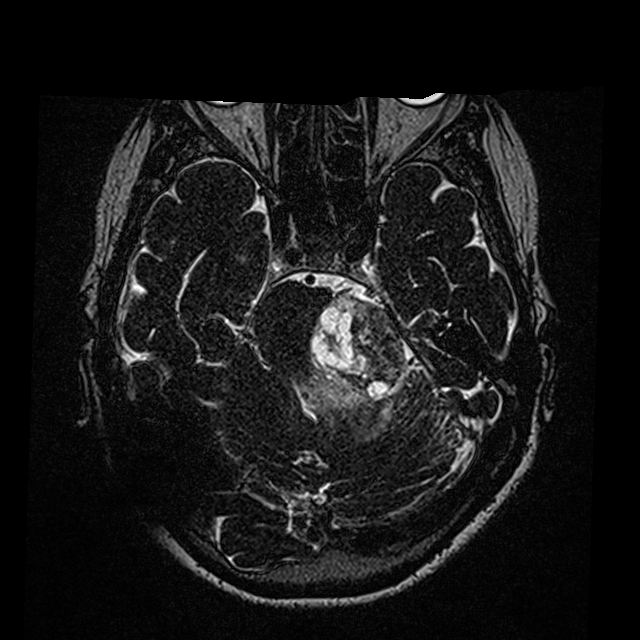
Axial 1.5 T MRI through the temporal bones and posterior fossa of a female patient; standard radiological display.
T2-weighted 3D SPACE, slice 69 of 104 (counted upward, 0.6 mm apart).
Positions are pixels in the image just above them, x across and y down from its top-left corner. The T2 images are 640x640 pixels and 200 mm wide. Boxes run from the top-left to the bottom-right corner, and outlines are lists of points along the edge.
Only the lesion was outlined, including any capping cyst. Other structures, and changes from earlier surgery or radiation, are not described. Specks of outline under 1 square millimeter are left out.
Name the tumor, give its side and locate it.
There is a left-sided vestibular schwannoma, box x1=307, y1=293, x2=408, y2=400. On this slice it is 36 mm along its longest axis and 29 mm across.
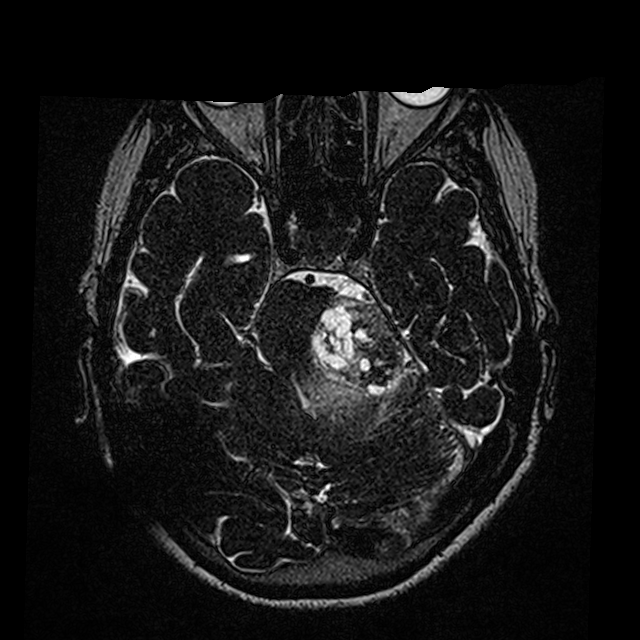
1.2 mm higher: slice 71/104.
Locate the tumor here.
Tumor: box x1=309, y1=297, x2=410, y2=400. On this slice it is 35 mm along its longest axis and 28 mm across.
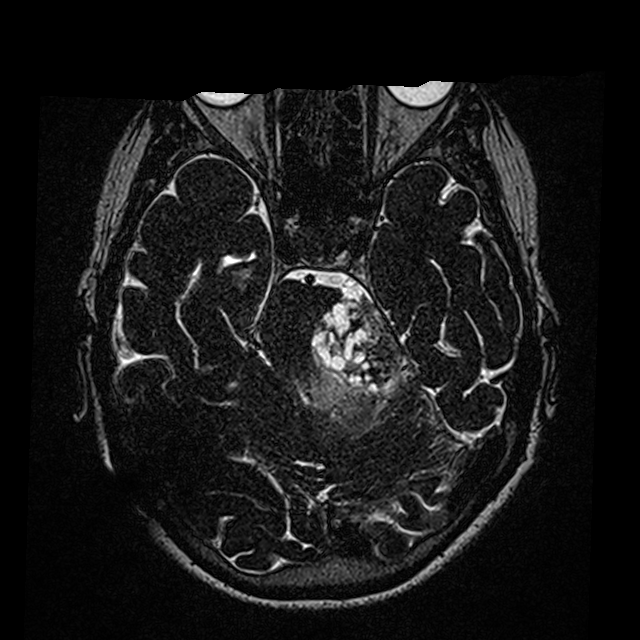
1.2 mm higher: slice 73/104.
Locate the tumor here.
Tumor: box x1=309, y1=299, x2=415, y2=400. On this slice it is 35 mm along its longest axis and 28 mm across.
These levels pass through the upper part of a left vestibular schwannoma that spans 44 mm from bottom to top.